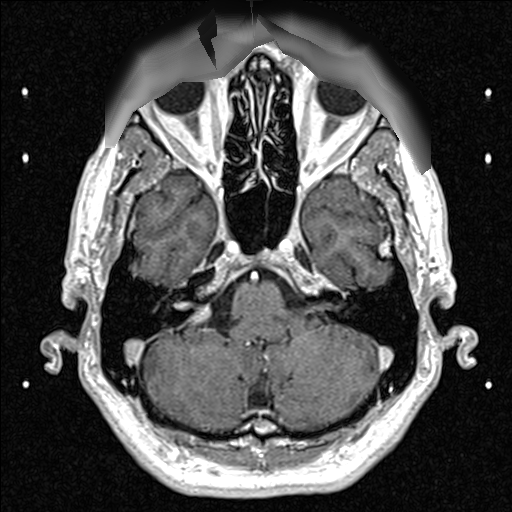
Stereotactic planning MRI (1.5 T), axial, 65-year-old male patient. Standard radiological display.
Contrast-enhanced T1-weighted image, slice 32/120 from the bottom; slice spacing 1.5 mm.
Findings:
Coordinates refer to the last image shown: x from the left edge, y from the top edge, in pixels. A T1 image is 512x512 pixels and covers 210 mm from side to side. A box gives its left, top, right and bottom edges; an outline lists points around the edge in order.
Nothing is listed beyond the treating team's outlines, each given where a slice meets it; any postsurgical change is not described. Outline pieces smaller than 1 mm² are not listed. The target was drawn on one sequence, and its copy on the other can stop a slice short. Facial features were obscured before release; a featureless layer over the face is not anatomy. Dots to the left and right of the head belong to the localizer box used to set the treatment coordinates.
Right vestibular schwannoma (acoustic neuroma): box {"left": 174, "top": 302, "right": 212, "bottom": 324}. On this slice it is 16 mm along its longest axis and 8.8 mm across. The enhancement is patchy, and part of the lesion stays darker.
Right cochlea: box {"left": 173, "top": 294, "right": 185, "bottom": 301}.
Summary:
This level passes through the lower part of a right vestibular schwannoma (acoustic neuroma) that spans 18 mm from bottom to top.
The shortest distance from the tumor to the cochlea, over all slices, is 1 mm.